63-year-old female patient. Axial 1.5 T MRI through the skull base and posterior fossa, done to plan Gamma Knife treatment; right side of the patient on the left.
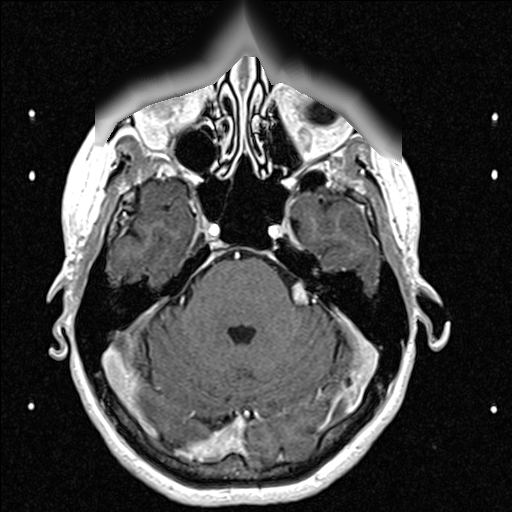
Contrast-enhanced T1-weighted 3D gradient-echo, slice 47 of 160 (counted upward, 1 mm apart).
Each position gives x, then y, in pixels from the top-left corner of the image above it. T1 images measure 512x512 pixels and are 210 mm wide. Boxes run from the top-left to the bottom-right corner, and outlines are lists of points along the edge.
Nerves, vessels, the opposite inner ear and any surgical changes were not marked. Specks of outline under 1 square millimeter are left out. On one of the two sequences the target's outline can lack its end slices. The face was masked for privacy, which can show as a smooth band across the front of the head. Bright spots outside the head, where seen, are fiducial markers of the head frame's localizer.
Left vestibular schwannoma (acoustic neuroma): outline (x=306, y=304), (x=295, y=302), (x=293, y=299), (x=293, y=286), (x=298, y=283), (x=302, y=283), (x=306, y=292), (x=308, y=301). On this slice it is 9.2 mm along its longest axis and 5.7 mm across. The lesion enhances fairly homogeneously.
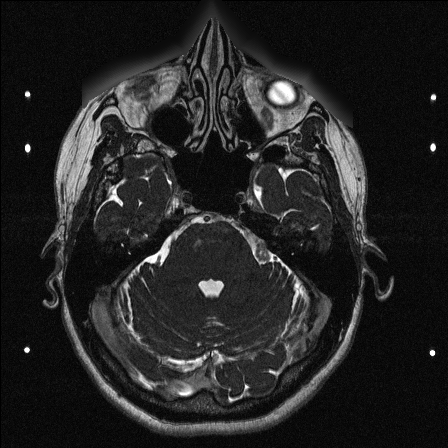
The matching CISS slice (37 of 80).
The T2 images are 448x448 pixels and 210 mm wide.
Schwannoma, outline (x=268, y=260), (x=258, y=259), (x=257, y=256), (x=257, y=245), (x=261, y=242), (x=264, y=242), (x=268, y=249), (x=269, y=257). On this slice it is 9.3 mm along its longest axis and 6 mm across. It is darker than the cerebrospinal fluid.
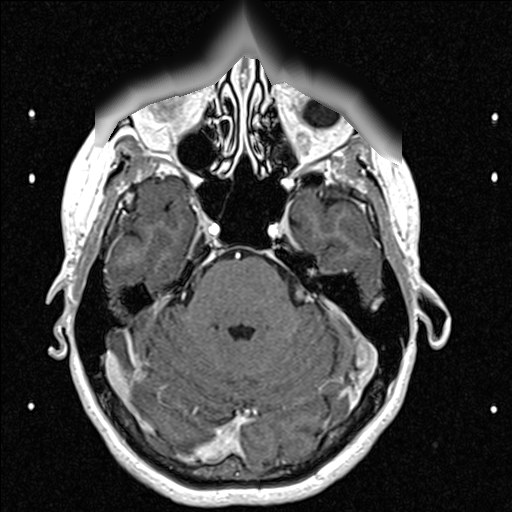
Next slice up, contrast-enhanced T1-weighted 3D gradient-echo (48 of 160).
Schwannoma, box x1=296, y1=290, x2=303, y2=298. On this slice it is 3.6 mm along its longest axis and 2.7 mm across. It enhances and is brighter than brain. This is the highest slice with a tumor outline.
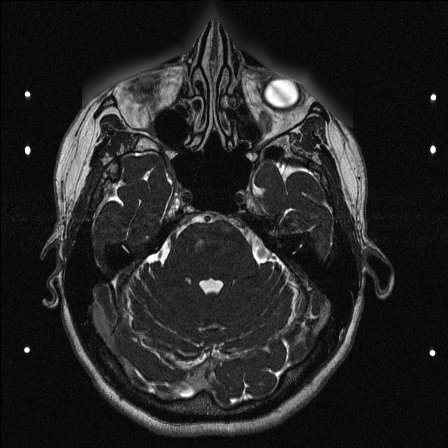
The matching CISS slice (38 of 80).
Schwannoma, box x1=259, y1=248, x2=266, y2=256. On this slice it is 4 mm along its longest axis and 2.9 mm across.
These levels pass through the upper part of a left vestibular schwannoma (acoustic neuroma) that spans 10 mm from bottom to top.